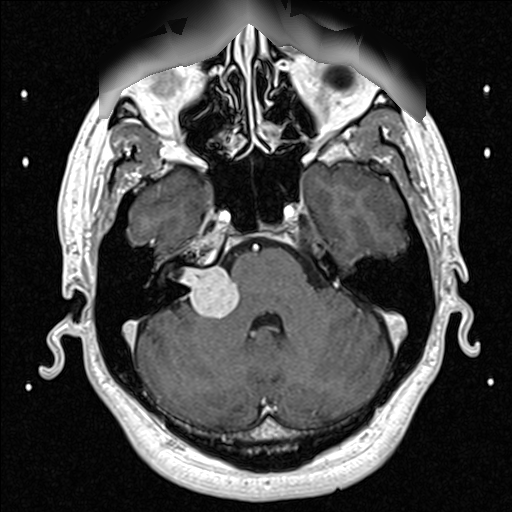
MRI through the posterior fossa, axial plane, 1.5 T. 40-year-old man; planning study for stereotactic radiosurgery. Anterior is up and the patient's left is on the viewer's right.
Slice 41 of 120, T1-weighted with contrast (1.5 mm spacing, numbered from below).
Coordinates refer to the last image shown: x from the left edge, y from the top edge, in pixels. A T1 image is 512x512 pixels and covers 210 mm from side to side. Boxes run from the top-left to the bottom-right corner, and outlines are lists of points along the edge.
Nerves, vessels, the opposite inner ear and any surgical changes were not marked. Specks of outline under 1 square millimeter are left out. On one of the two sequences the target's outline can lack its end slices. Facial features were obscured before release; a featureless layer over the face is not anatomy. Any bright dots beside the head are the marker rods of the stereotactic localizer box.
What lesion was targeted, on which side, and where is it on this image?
On the patient's right side there is a vestibular schwannoma: box {"x1": 179, "y1": 266, "x2": 239, "y2": 318}. On this slice it is 26 mm along its longest axis and 21 mm across. Enhancement is strong and mostly uniform.
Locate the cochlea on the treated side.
Cochlea on the right, box {"x1": 163, "y1": 262, "x2": 175, "y2": 271}.
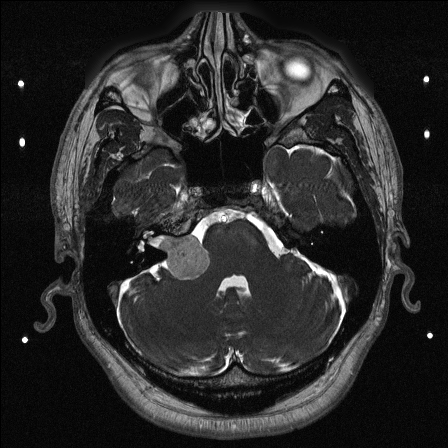
The matching heavily T2-weighted 3D CISS slice (15 of 80).
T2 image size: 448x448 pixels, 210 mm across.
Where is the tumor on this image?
Tumor: box {"x1": 157, "y1": 234, "x2": 210, "y2": 280}. On this slice it is 26 mm along its longest axis and 22 mm across. Compared with the bright fluid it appears gray.
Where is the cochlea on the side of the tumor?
Cochlea on the right, box {"x1": 143, "y1": 231, "x2": 154, "y2": 238}.
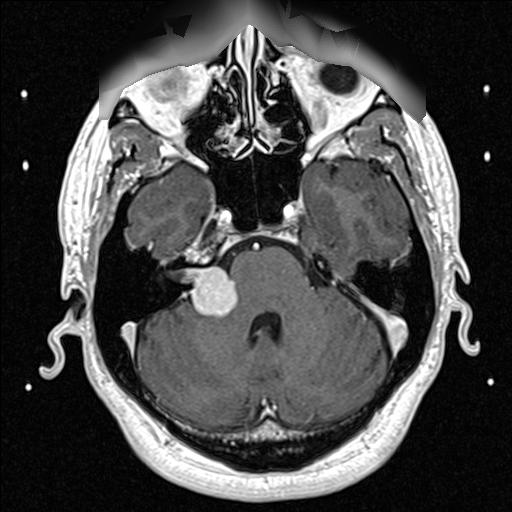
Slice 42 of 120, T1-weighted with contrast.
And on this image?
Tumor: box {"x1": 182, "y1": 266, "x2": 238, "y2": 317}. On this slice it is 26 mm along its longest axis and 20 mm across. It is bright after contrast.
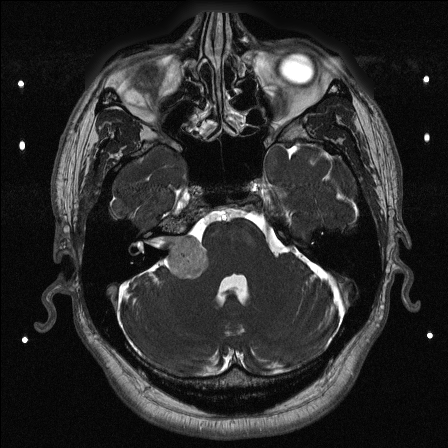
The matching heavily T2-weighted 3D CISS slice (16 of 80).
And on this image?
Tumor: box {"x1": 159, "y1": 235, "x2": 209, "y2": 279}. On this slice it is 26 mm along its longest axis and 20 mm across.
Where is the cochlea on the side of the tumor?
Cochlea on the right, box {"x1": 144, "y1": 232, "x2": 152, "y2": 237}.
These levels pass through the middle part of a right vestibular schwannoma that spans 16 mm from bottom to top.
The shortest distance from the tumor to the cochlea, over all slices, is 4.1 mm.